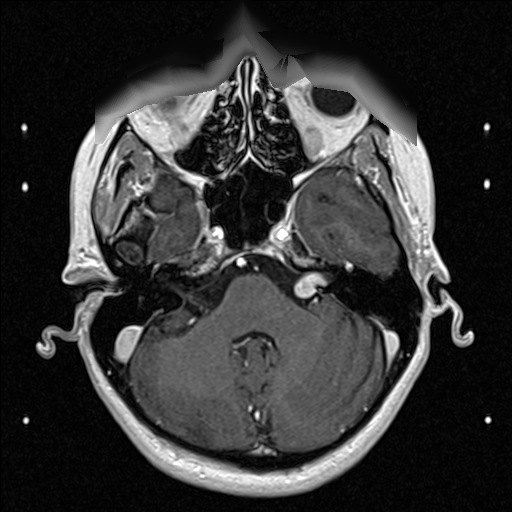
Stereotactic planning MRI (1.5 T), axial, 53-year-old female patient. Standard radiological display.
Contrast-enhanced T1-weighted 3D gradient-echo, slice 33 of 120 (counted upward, 1.5 mm apart).
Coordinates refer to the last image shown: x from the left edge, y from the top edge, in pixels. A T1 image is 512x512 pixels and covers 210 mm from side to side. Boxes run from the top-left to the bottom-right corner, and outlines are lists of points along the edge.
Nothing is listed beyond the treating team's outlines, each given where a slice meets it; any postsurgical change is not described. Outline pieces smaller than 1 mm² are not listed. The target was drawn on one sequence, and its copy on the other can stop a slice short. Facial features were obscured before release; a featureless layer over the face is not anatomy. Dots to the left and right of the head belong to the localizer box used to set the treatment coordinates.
On the patient's left side there is a vestibular schwannoma: outline (x=294, y=293), (x=294, y=286), (x=296, y=283), (x=308, y=273), (x=320, y=274), (x=327, y=281), (x=325, y=286), (x=316, y=285), (x=316, y=292), (x=310, y=297), (x=306, y=299), (x=301, y=298), (x=296, y=296). It measures 14 x 9.7 mm on this slice (longest diameter and the width at right angles to it). The lesion enhances fairly homogeneously.
This level passes through the upper part of the tumor, which is 12 mm tall in all.